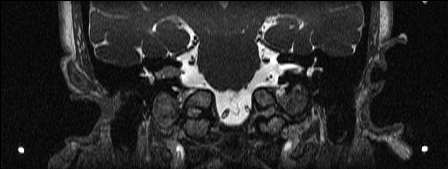
Stereotactic planning MRI (1.5 T), 47-year-old woman, reformatted in the coronal plane from axial slices. Superior is up; the patient's left is on the viewer's right.
Thin-slice T2-weighted CISS, coronal plane.
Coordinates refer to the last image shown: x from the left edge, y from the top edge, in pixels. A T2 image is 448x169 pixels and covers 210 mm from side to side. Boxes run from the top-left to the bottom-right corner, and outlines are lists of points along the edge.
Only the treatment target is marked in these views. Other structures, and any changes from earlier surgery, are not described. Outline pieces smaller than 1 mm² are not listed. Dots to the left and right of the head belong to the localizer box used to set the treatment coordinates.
Vestibular schwannoma (acoustic neuroma) on the right, box x1=163, y1=66, x2=181, y2=79. Transverse 8.4 mm, craniocaudal 6.1 mm in this plane. Compared with the bright fluid it appears gray.
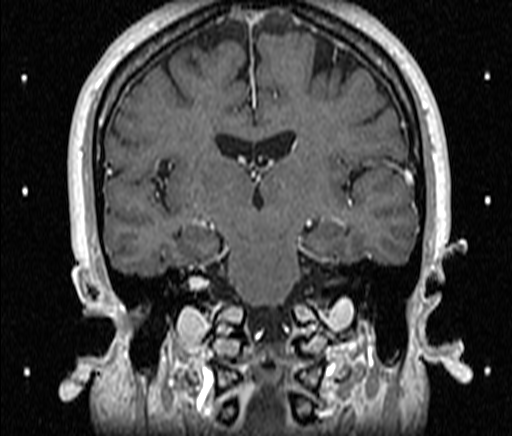
T1-weighted with contrast, same coronal plane.
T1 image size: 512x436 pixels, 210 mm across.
Tumor: box x1=189, y1=277, x2=210, y2=291. Transverse 8.6 mm, craniocaudal 5.7 mm in this plane. It enhances strongly and fairly evenly.
From the outlines on all axial T1 slices, the tumor spans 9.1 mm from side to side, 7.3 mm from front to back and 6 mm from bottom to top; its volume is 0.18 cm³.